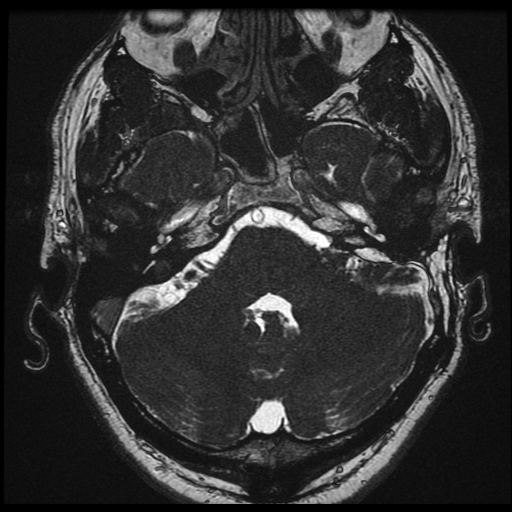
Routine MRI of the internal auditory meatuses and cerebellopontine angles, axial plane, 1.5 T, man. The patient's left is on the viewer's right.
Slice 27 of 64, heavily T2-weighted 3D FIESTA (0.5 mm spacing, numbered from below).
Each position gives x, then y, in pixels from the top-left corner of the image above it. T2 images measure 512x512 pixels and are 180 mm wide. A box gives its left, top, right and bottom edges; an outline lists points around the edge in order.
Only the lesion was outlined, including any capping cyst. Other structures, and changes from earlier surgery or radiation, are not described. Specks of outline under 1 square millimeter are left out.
There is a left-sided vestibular schwannoma, 2 parts, box (x1=332 y1=240 x2=355 y2=251); box (x1=322 y1=249 x2=338 y2=262).
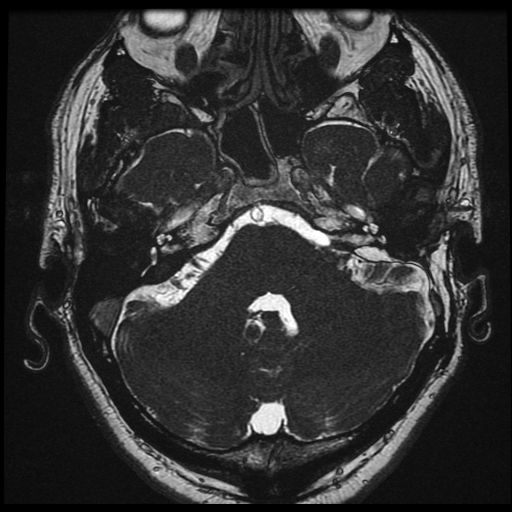
Slice 29 of 64, 1 mm higher.
The tumor on this image: outline (319,254), (324,261), (327,261), (330,264), (335,264), (338,260), (337,252), (338,251), (353,251), (356,248), (356,246), (354,243), (351,243), (350,241), (332,240), (331,244), (328,247), (319,248). Longest in-plane diameter 13 mm, perpendicular width 8.4 mm. Compared with the bright fluid it appears gray.
These levels pass through the lower part of a left vestibular schwannoma that spans 13 mm from bottom to top.